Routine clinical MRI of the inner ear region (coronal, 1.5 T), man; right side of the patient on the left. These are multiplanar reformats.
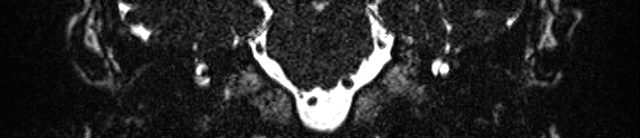
Thin-slice T2-weighted, slice 29 of 72 (counted from the front, 0.4 mm apart).
Findings:
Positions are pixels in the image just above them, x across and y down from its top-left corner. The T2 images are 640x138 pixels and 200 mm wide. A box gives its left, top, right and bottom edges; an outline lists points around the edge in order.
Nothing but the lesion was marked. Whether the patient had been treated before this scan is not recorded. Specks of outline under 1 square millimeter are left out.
There is a right-sided vestibular schwannoma, box (x1=207 y1=69 x2=220 y2=76). On this slice it is 4.3 mm along its longest axis and 2.8 mm across.
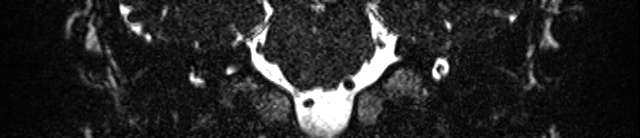
Slice 32 of 72.
Schwannoma, box (x1=205 y1=67 x2=227 y2=76). On this slice it is 7.3 mm along its longest axis and 3.7 mm across.
Summary:
These levels pass through the front part of the tumor, which measures 5.6 mm from front to back in all.